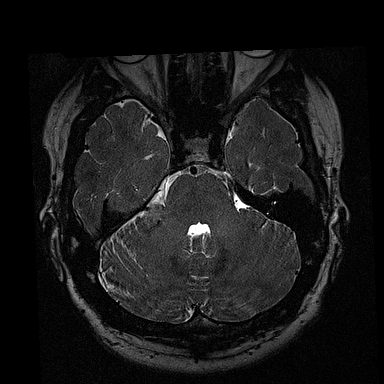
Routine clinical MRI of the inner ear region (axial, 3 T), male patient; right side of the patient on the left.
Heavily T2-weighted, slice 45 of 60 (counted upward, 0.5 mm apart).
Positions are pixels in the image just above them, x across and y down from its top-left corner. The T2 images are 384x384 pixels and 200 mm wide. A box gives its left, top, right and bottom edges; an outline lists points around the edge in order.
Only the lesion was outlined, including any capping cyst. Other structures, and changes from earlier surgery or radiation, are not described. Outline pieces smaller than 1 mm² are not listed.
There is a right-sided vestibular schwannoma, outline (161 204), (159 203), (150 205), (149 209), (146 210), (146 212), (143 215), (143 222), (146 226), (148 227), (155 226), (161 222), (165 214), (165 209). It measures 14 x 9.9 mm on this slice (longest diameter and the width at right angles to it). Its signal is lower than that of CSF on this sequence.
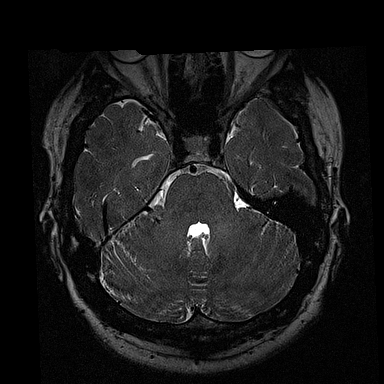
1 mm higher: slice 47/60.
The tumor on this image: outline (161 205), (155 205), (154 206), (154 211), (149 214), (150 218), (156 218), (157 215), (162 215), (163 214), (163 209), (162 209). It measures 8.8 x 6.2 mm on this slice (longest diameter and the width at right angles to it).
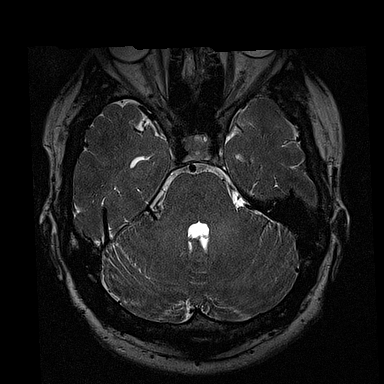
1 mm higher: slice 49/60.
The tumor on this image: box {"x1": 157, "y1": 206, "x2": 163, "y2": 215}. It measures 5 x 3.8 mm on this slice (longest diameter and the width at right angles to it).
These levels pass through the upper part of a right vestibular schwannoma that spans 16 mm from bottom to top.